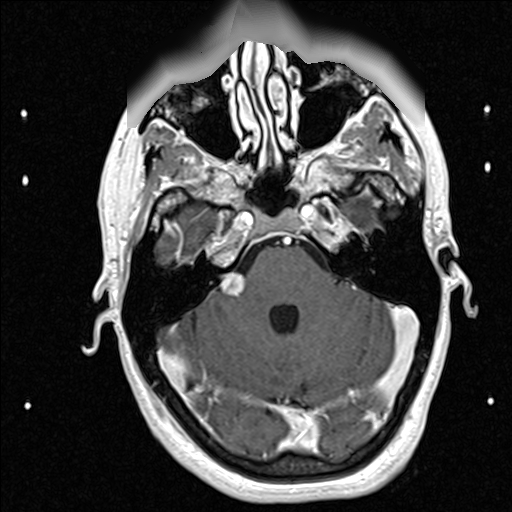
MRI through the posterior fossa, axial plane, 1.5 T. 44-year-old female patient; planning study for stereotactic radiosurgery. Anterior is up and the patient's left is on the viewer's right.
Post-gadolinium T1-weighted, slice 41 of 120 (counted upward, 1.5 mm apart).
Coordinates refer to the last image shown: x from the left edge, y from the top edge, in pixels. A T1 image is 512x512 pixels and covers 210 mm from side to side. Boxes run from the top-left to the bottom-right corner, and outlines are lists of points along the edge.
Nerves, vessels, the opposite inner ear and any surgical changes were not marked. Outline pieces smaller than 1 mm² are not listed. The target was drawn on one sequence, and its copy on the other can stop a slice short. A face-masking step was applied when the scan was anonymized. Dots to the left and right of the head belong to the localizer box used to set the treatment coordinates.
On the patient's right side there is an acoustic neuroma (vestibular schwannoma): box [220, 273, 245, 295]. On this slice it is 10 mm along its longest axis and 9.1 mm across. It enhances and is brighter than brain.
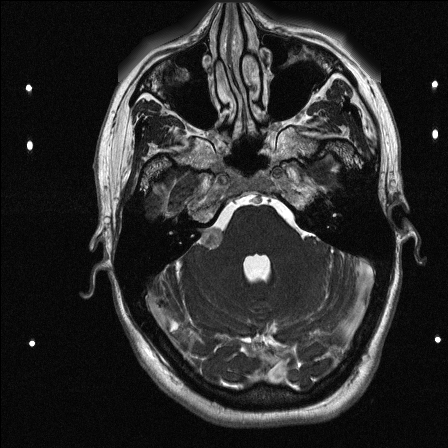
Nearly the same level, CISS, slice 36/80.
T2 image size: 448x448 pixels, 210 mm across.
Schwannoma, box [201, 227, 222, 247]. On this slice it is 11 mm along its longest axis and 11 mm across. It is darker than the cerebrospinal fluid.
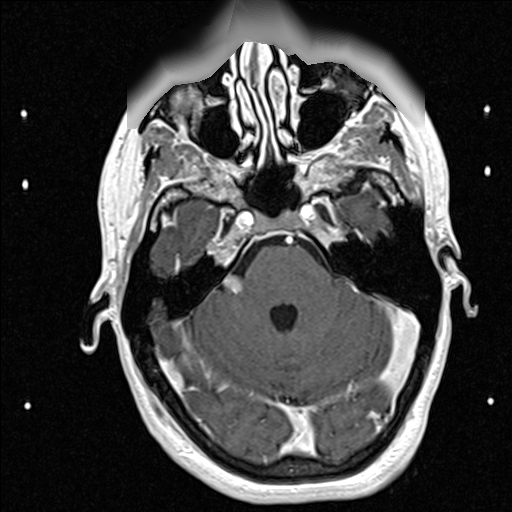
Slice 42 of 120, post-gadolinium T1-weighted.
Schwannoma, box [223, 274, 242, 292]. On this slice it is 8.4 mm along its longest axis and 5.8 mm across. It is bright after contrast. The tumor's outline ends on this slice.
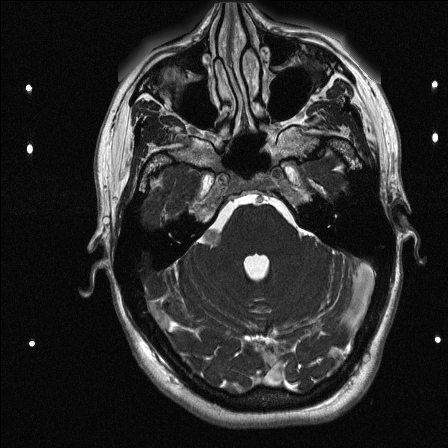
Nearly the same level, CISS, slice 37/80.
Schwannoma, box [202, 228, 220, 245]. On this slice it is 8.8 mm along its longest axis and 6.8 mm across.
These levels pass through the upper part of a right acoustic neuroma (vestibular schwannoma) that spans 10 mm from bottom to top.